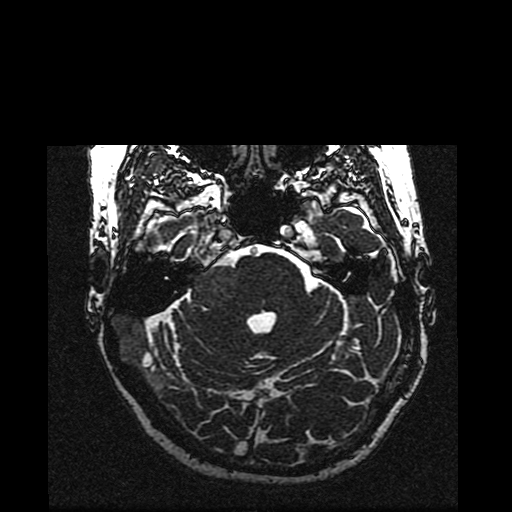
Routine clinical MRI of the inner ear region (axial, 1.5 T), female patient; right side of the patient on the left. The slices are somewhat oblique; heights and depths follow the stack.
High-resolution T2-weighted (FIESTA) image, slice 70/116 from the bottom; slice spacing 0.4 mm.
Findings:
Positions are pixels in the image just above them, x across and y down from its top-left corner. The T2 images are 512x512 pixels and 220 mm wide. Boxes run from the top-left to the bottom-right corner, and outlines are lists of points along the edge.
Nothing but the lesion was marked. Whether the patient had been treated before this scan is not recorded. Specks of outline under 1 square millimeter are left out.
Right acoustic neuroma (vestibular schwannoma): outline (232,259), (227,257), (217,263), (211,271), (203,275), (195,276), (193,282), (193,297), (200,304), (215,307), (234,297), (239,287), (240,276), (231,267). Longest in-plane diameter 24 mm, perpendicular width 19 mm. It is darker than the cerebrospinal fluid.
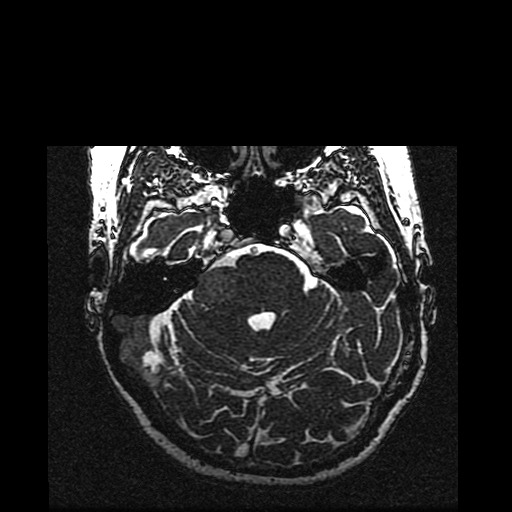
Slice 73 of 116, 1.2 mm higher.
The tumor on this image: outline (234,256), (226,257), (211,270), (201,273), (198,276), (194,288), (194,301), (196,304), (215,307), (229,303), (238,297), (241,287), (241,274), (237,268), (237,259). Longest in-plane diameter 26 mm, perpendicular width 19 mm.
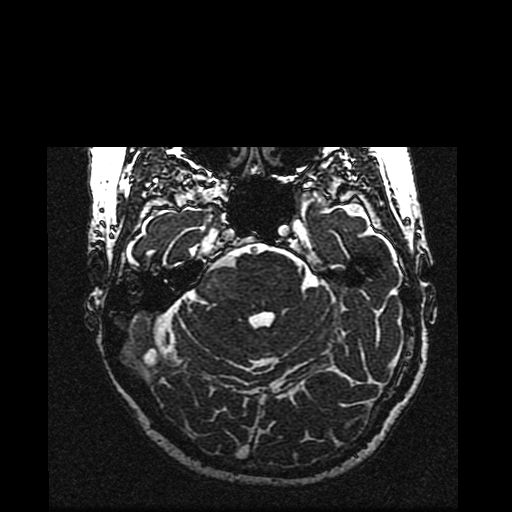
Slice 76 of 116, 1.2 mm higher.
The tumor on this image: outline (231,255), (219,262), (211,271), (206,272), (201,278), (196,291), (207,301), (223,301), (235,290), (236,260). Longest in-plane diameter 22 mm, perpendicular width 15 mm. Compared with the bright fluid it appears gray.
Impression:
Right acoustic neuroma (vestibular schwannoma), 26 x 19 mm at its widest on T2, 22 mm craniocaudally; volume 3.7 cm³.